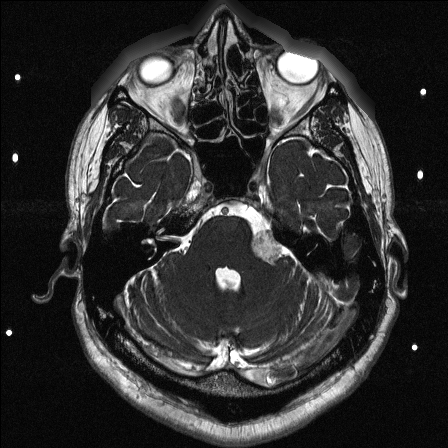
MRI through the posterior fossa, axial plane, 1.5 T. 50-year-old male patient; planning study for stereotactic radiosurgery. Anterior is up and the patient's left is on the viewer's right.
Slice 38 of 80, CISS (1.5 mm spacing, numbered from below).
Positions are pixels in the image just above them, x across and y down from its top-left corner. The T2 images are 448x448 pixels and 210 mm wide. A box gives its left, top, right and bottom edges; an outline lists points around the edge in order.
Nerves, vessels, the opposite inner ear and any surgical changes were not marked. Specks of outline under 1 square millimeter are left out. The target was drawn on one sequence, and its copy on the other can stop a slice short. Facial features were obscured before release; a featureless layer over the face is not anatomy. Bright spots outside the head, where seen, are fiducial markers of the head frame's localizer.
On the patient's left side there is a vestibular schwannoma (acoustic neuroma): box {"x1": 252, "y1": 230, "x2": 282, "y2": 262}. It measures 15 x 14 mm on this slice (longest diameter and the width at right angles to it).
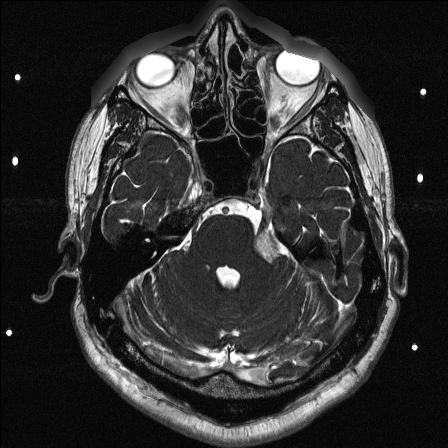
Slice 39 of 80, CISS.
Tumor: box {"x1": 255, "y1": 233, "x2": 278, "y2": 259}. It measures 13 x 11 mm on this slice (longest diameter and the width at right angles to it).
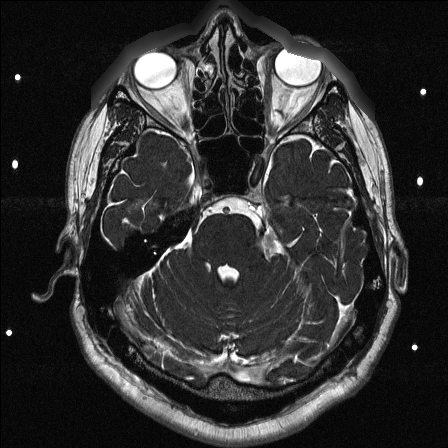
Slice 40 of 80, CISS.
Tumor: box {"x1": 262, "y1": 235, "x2": 274, "y2": 250}. It measures 7.6 x 6.2 mm on this slice (longest diameter and the width at right angles to it). Its signal is lower than that of CSF on this sequence.
These levels pass through the upper part of the tumor, which is 22 mm tall in all.